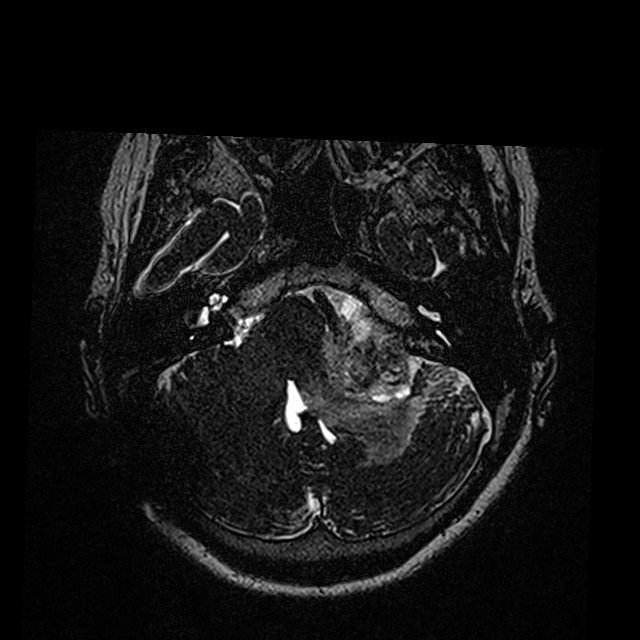
Routine MRI of the internal auditory meatuses and cerebellopontine angles, axial plane, 1.5 T, woman. The patient's left is on the viewer's right.
T2-weighted 3D SPACE image, slice 52/104 from the bottom; slice spacing 0.6 mm.
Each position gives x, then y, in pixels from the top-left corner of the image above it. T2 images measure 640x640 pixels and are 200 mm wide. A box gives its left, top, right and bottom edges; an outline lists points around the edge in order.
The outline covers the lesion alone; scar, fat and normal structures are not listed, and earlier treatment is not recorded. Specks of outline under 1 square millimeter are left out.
On the patient's left side there is a vestibular schwannoma: outline [344, 295], [336, 309], [337, 324], [322, 337], [323, 356], [337, 386], [348, 396], [373, 400], [377, 405], [406, 398], [411, 385], [404, 335], [380, 320], [366, 304]. On this slice it is 38 mm along its longest axis and 26 mm across.
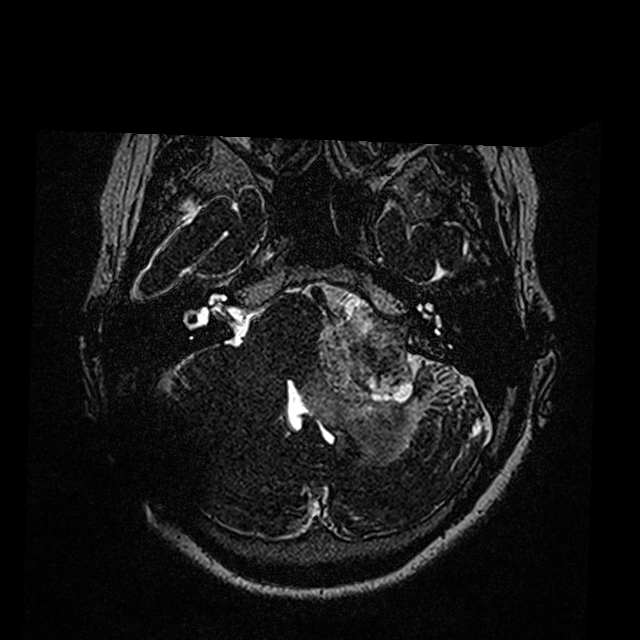
Slice 54 of 104, 1.2 mm higher.
Schwannoma, outline [335, 289], [326, 307], [340, 321], [318, 333], [322, 371], [331, 385], [351, 401], [403, 403], [414, 387], [405, 357], [414, 320], [387, 319], [355, 294]. On this slice it is 41 mm along its longest axis and 33 mm across.
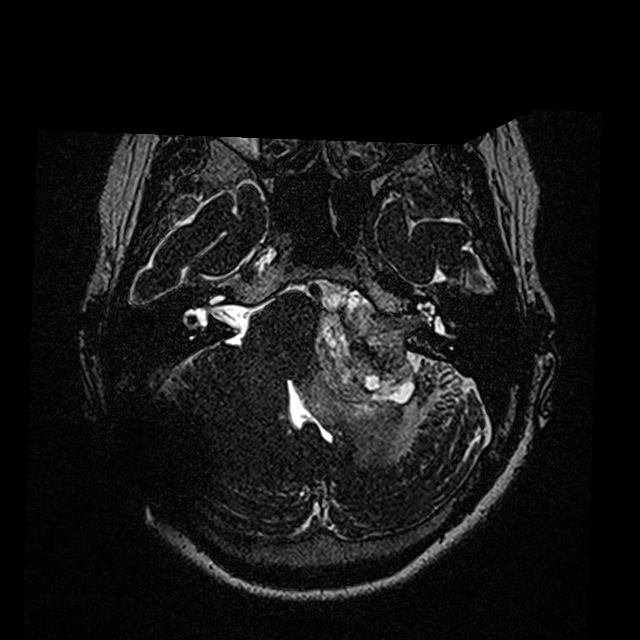
Slice 56 of 104, 1.2 mm higher.
Schwannoma, outline [327, 292], [317, 317], [315, 351], [330, 385], [355, 401], [363, 398], [376, 404], [405, 404], [414, 387], [405, 338], [426, 317], [413, 312], [387, 315], [357, 291], [342, 288]. On this slice it is 43 mm along its longest axis and 37 mm across.
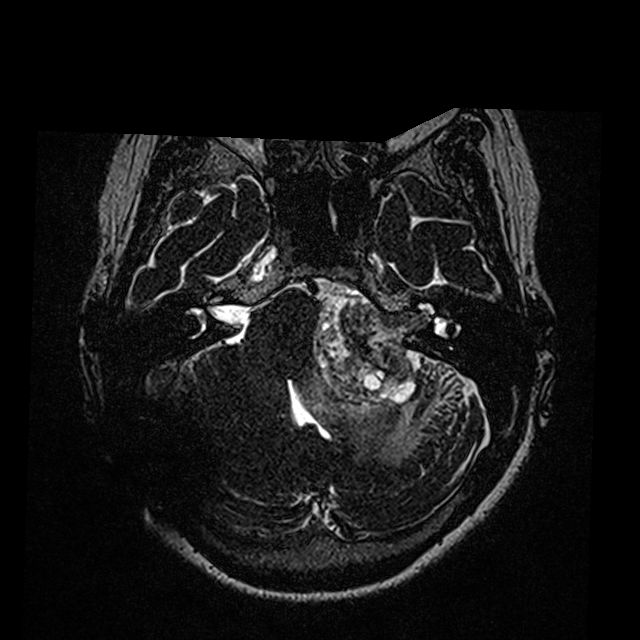
Slice 58 of 104, 1.2 mm higher.
Schwannoma, outline [330, 292], [313, 321], [311, 344], [316, 362], [331, 384], [354, 401], [379, 407], [406, 405], [416, 389], [406, 345], [430, 321], [427, 310], [391, 313], [357, 289], [340, 287]. On this slice it is 42 mm along its longest axis and 38 mm across.
Left vestibular schwannoma, 43 x 37 mm at its widest on T2, 44 mm craniocaudally; volume 17.6 cm³.